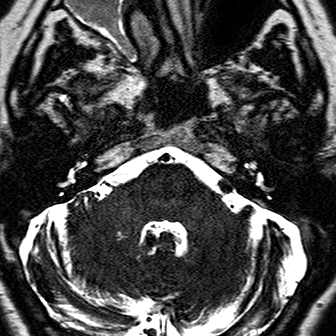
Routine MRI of the internal auditory meatuses and cerebellopontine angles, axial plane, 1.5 T, female patient. The patient's left is on the viewer's right. The plane is angled, so extents across slices are measured along the stack.
Heavily T2-weighted, slice 16 of 40 (counted upward, 0.7 mm apart).
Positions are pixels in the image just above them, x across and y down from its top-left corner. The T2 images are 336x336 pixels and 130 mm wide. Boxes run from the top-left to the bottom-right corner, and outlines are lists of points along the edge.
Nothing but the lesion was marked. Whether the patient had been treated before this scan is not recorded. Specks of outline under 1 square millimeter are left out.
On the patient's left side there is a vestibular schwannoma: 2 parts, box {"x1": 218, "y1": 179, "x2": 235, "y2": 193}; box {"x1": 233, "y1": 174, "x2": 241, "y2": 181}.
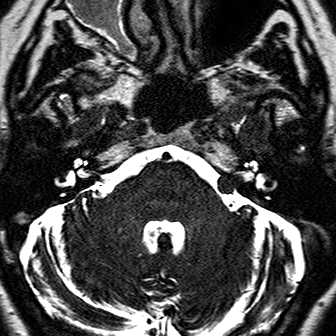
Slice 18 of 40, 1.4 mm higher.
Tumor: box {"x1": 218, "y1": 175, "x2": 244, "y2": 194}. On this slice it is 11 mm along its longest axis and 8.1 mm across. Its signal is lower than that of CSF on this sequence.
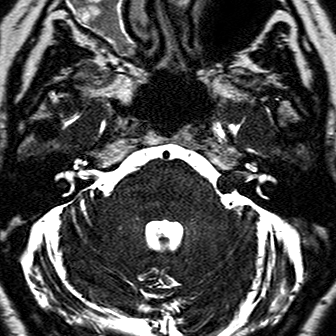
Slice 20 of 40, 1.4 mm higher.
Tumor: box {"x1": 217, "y1": 172, "x2": 245, "y2": 193}. On this slice it is 12 mm along its longest axis and 8.1 mm across. Compared with the bright fluid it appears gray.
These levels pass through the lower part of the tumor, which is 7 mm tall in all.